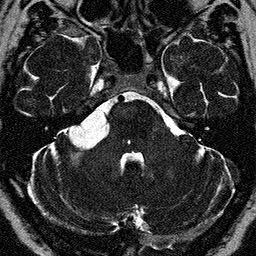
Routine MRI of the internal auditory meatuses and cerebellopontine angles, axial plane, 1 T, male patient. The patient's left is on the viewer's right.
Slice 23 of 40, T2-weighted (0.8 mm spacing, numbered from below).
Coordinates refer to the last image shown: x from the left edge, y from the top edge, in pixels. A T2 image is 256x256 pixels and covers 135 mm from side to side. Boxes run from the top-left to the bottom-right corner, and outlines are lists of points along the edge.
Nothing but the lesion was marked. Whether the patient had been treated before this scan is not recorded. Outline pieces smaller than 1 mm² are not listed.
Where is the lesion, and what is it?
Right vestibular schwannoma: box left=69, top=109, right=112, bottom=150. Longest in-plane diameter 25 mm, perpendicular width 19 mm.
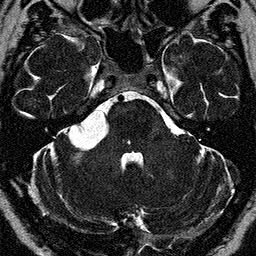
0.8 mm higher: slice 24/40.
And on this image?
The tumor on this image: box left=68, top=110, right=110, bottom=150. Longest in-plane diameter 24 mm, perpendicular width 18 mm.
These levels pass through the middle part of a right vestibular schwannoma that spans 28 mm from bottom to top.